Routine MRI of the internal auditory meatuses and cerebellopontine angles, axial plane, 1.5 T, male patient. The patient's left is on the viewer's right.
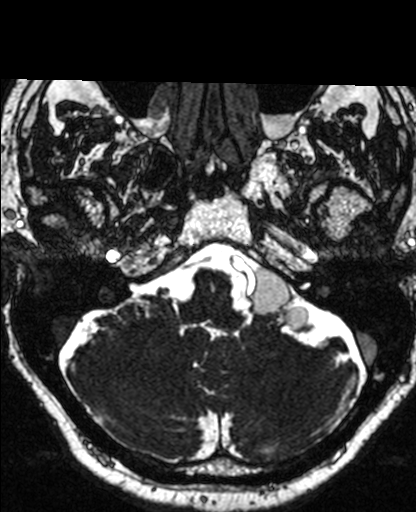
Heavily T2-weighted 3D CISS image, slice 26/64 from the bottom; slice spacing 0.7 mm.
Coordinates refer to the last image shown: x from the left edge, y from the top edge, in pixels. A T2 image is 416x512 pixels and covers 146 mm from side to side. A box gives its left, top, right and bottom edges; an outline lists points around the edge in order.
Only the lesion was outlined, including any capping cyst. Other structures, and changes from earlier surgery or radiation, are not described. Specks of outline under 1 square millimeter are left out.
Left acoustic neuroma (vestibular schwannoma): box x1=252, y1=267, x2=310, y2=330. On this slice it is 27 mm along its longest axis and 16 mm across. Compared with the bright fluid it appears gray.
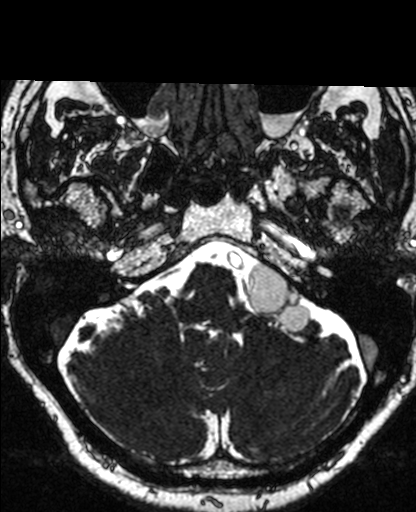
Slice 28 of 64, 1.4 mm higher.
Tumor: box x1=248, y1=263, x2=312, y2=332. On this slice it is 29 mm along its longest axis and 17 mm across. Its signal is lower than that of CSF on this sequence.
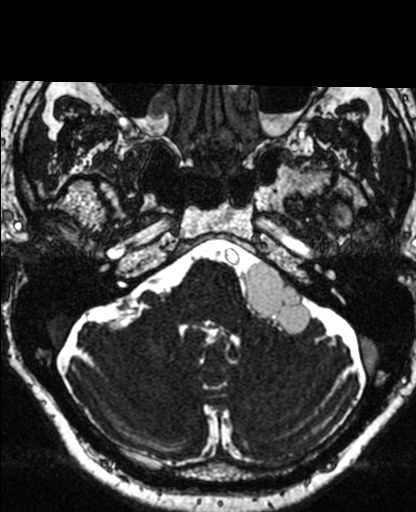
Slice 30 of 64, 1.4 mm higher.
Tumor: box x1=242, y1=261, x2=311, y2=336. On this slice it is 30 mm along its longest axis and 18 mm across. Its signal is lower than that of CSF on this sequence.
These levels pass through the lower part of the tumor, which is 22 mm tall in all.